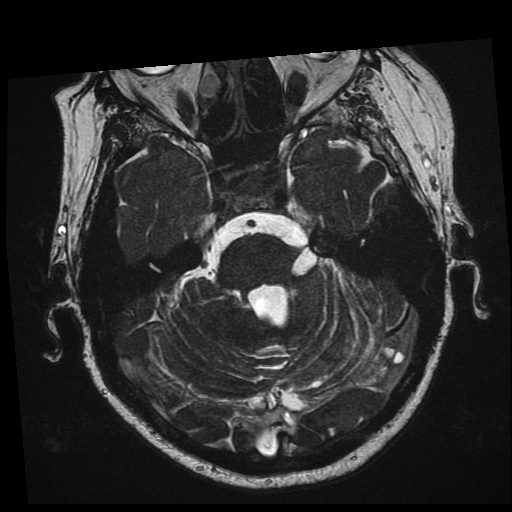
Routine MRI of the internal auditory meatuses and cerebellopontine angles, axial plane, 1.5 T, female patient. The patient's left is on the viewer's right.
Slice 51 of 72, heavily T2-weighted 3D FIESTA (0.5 mm spacing, numbered from below).
Findings:
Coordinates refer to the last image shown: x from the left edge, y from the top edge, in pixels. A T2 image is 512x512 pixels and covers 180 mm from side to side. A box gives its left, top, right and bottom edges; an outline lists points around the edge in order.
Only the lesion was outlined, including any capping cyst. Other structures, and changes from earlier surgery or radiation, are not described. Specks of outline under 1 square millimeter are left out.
Vestibular schwannoma on the left, box left=291, top=248, right=319, bottom=278. On this slice it is 12 mm along its longest axis and 8.3 mm across.
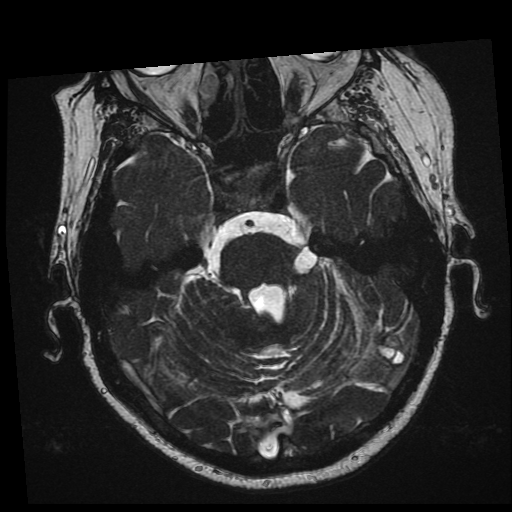
Slice 53 of 72.
The tumor on this image: box left=294, top=245, right=318, bottom=275. On this slice it is 11 mm along its longest axis and 8.3 mm across.
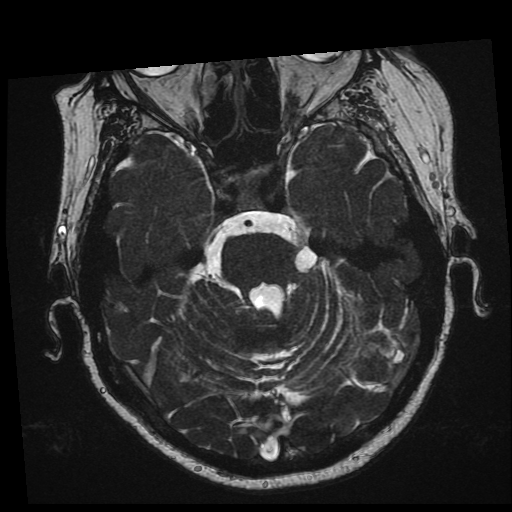
Slice 55 of 72.
The tumor on this image: box left=295, top=246, right=318, bottom=274. On this slice it is 9.9 mm along its longest axis and 7.9 mm across.
Impression:
These levels pass through the upper part of the tumor, which is 18 mm tall in all.